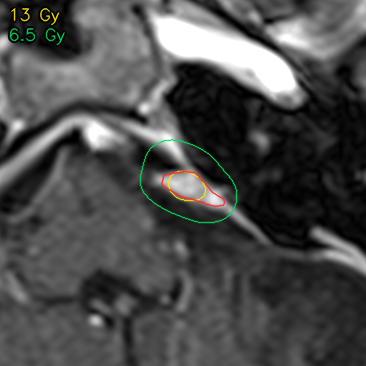
Close-up axial MR images (50 mm field) with the lines of a single-session Gamma Knife plan; 27-year-old female patient, patient's left on the viewer's right.
Lower level, contrast-enhanced T1-weighted.
FINDINGS:
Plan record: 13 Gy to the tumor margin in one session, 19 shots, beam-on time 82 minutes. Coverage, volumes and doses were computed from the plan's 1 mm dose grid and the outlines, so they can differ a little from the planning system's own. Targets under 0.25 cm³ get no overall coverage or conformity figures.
A left vestibular schwannoma is outlined in red. The prescription dose of 13 Gy is drawn in yellow and the 6.5 Gy isodose in green. The prescription line covers about 67% of the target on this slice.
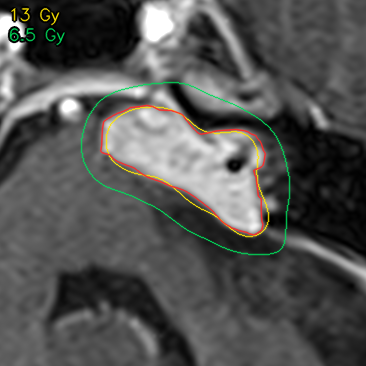
Level of the largest cross-section, contrast-enhanced T1-weighted.
The prescription line covers about 95% of the target on this slice.
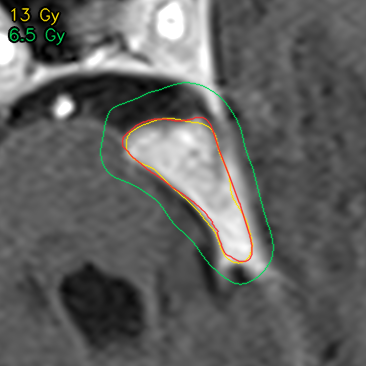
Contrast-enhanced T1-weighted, upper part of the target.
The prescription line covers about 95% of the target on this slice.
IMPRESSION:
The 13 Gy line is the 52% isodose (maximum about 25 Gy). It encloses 2.7 cm³ and covers about 94% of the 2.6 cm³ target, with selectivity near 0.91, a Paddick index near 0.85 and a gradient index near 2.8.